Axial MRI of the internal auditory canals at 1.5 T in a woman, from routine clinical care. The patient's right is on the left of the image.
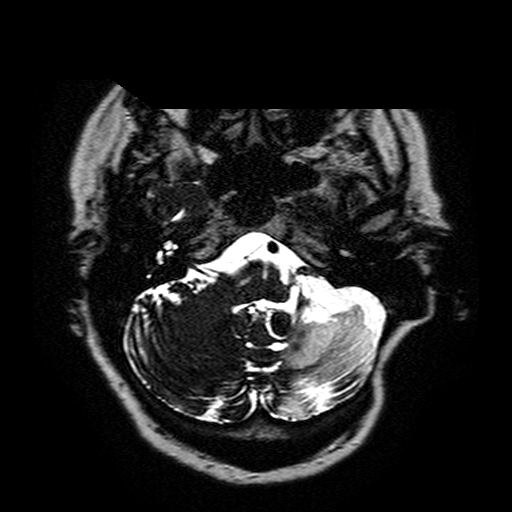
Slice 31 of 72, high-resolution T2-weighted (DRIVE) (0.6 mm spacing, numbered from below).
FINDINGS:
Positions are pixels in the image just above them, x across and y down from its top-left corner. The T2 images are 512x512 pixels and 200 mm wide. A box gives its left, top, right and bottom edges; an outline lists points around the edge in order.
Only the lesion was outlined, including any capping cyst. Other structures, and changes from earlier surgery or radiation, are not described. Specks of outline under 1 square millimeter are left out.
There is a left-sided acoustic neuroma (vestibular schwannoma), box left=298, top=267, right=315, bottom=276. It measures 6.8 x 3.9 mm on this slice (longest diameter and the width at right angles to it).
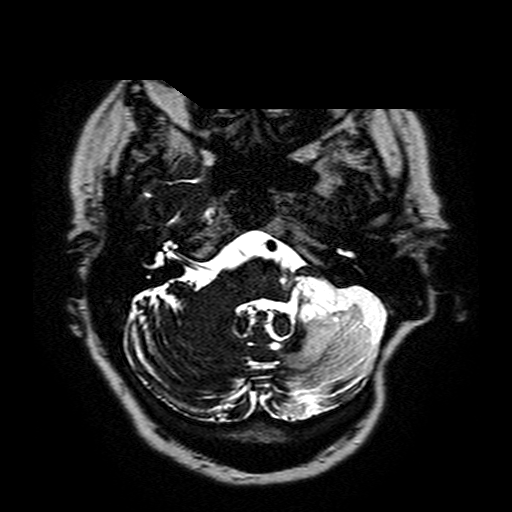
1.2 mm higher: slice 33/72.
The tumor on this image: box left=295, top=266, right=323, bottom=276. It measures 11 x 4.7 mm on this slice (longest diameter and the width at right angles to it). Compared with the bright fluid it appears gray.
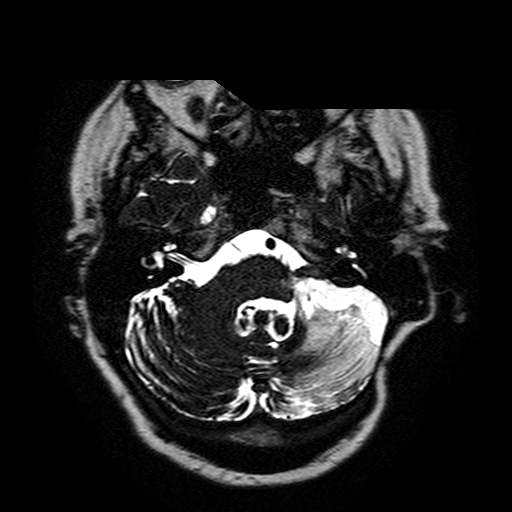
1.2 mm higher: slice 35/72.
The tumor on this image: box left=296, top=265, right=326, bottom=278. It measures 12 x 5.8 mm on this slice (longest diameter and the width at right angles to it). Its signal is lower than that of CSF on this sequence.
IMPRESSION:
These levels pass through the lower part of the tumor, which is 19 mm tall in all.